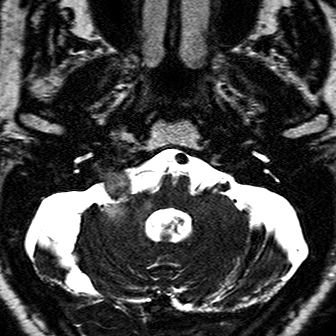
Axial 1.5 T MRI through the temporal bones and posterior fossa of a man; standard radiological display.
High-resolution T2-weighted (DRIVE) image, slice 15/50 from the bottom; slice spacing 0.7 mm.
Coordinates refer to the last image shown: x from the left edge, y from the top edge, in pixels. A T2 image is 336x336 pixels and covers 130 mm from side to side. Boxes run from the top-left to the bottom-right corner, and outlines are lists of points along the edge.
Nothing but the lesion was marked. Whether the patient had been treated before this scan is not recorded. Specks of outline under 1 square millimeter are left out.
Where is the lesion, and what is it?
There is a right-sided vestibular schwannoma, outline (96,163), (98,177), (103,179), (108,195), (114,199), (119,199), (126,196), (131,187), (131,183), (125,173), (119,172), (115,168), (105,167), (101,163). It measures 17 x 10 mm on this slice (longest diameter and the width at right angles to it). It is darker than the cerebrospinal fluid.
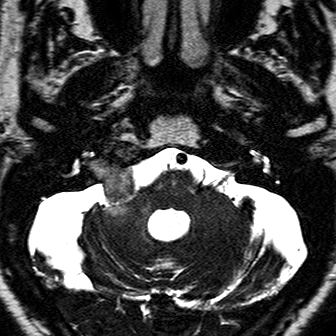
Slice 17 of 50, 1.4 mm higher.
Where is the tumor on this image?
The tumor on this image: outline (87,162), (90,169), (92,169), (99,179), (102,180), (104,195), (108,200), (114,203), (120,203), (131,198), (134,186), (133,171), (131,167), (118,167), (111,158), (106,157), (93,158), (91,161). It measures 22 x 15 mm on this slice (longest diameter and the width at right angles to it). It is darker than the cerebrospinal fluid.
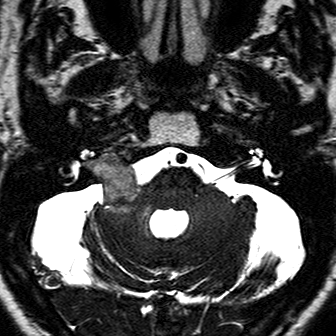
Slice 19 of 50, 1.4 mm higher.
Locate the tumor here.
The tumor on this image: outline (83,163), (96,177), (103,181), (103,197), (108,205), (127,206), (139,199), (142,190), (136,184), (134,168), (122,162), (116,154), (105,153). It measures 26 x 18 mm on this slice (longest diameter and the width at right angles to it). Its signal is lower than that of CSF on this sequence.
These levels pass through the lower part of the tumor, which is 18 mm tall in all.